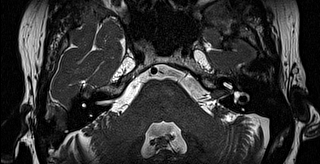
Routine clinical MRI of the inner ear region (axial, 3 T), female patient; right side of the patient on the left.
Slice 50 of 80, T2-weighted 3D SPACE (0.5 mm spacing, numbered from below).
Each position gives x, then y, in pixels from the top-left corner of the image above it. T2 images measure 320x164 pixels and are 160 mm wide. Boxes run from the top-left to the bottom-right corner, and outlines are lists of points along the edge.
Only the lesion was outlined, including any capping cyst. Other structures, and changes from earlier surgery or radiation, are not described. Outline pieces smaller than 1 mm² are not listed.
Acoustic neuroma (vestibular schwannoma) on the left, outline (x=212, y=97), (x=214, y=99), (x=218, y=99), (x=220, y=97), (x=223, y=97), (x=223, y=96), (x=229, y=94), (x=230, y=90), (x=217, y=90), (x=217, y=91), (x=214, y=91), (x=212, y=93). It measures 9.6 x 4.4 mm on this slice (longest diameter and the width at right angles to it).
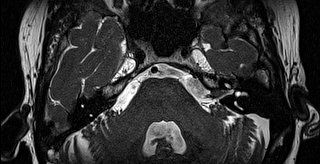
Slice 52 of 80.
The tumor on this image: box x1=211, y1=90, x2=227, y2=98. It measures 8.2 x 3.8 mm on this slice (longest diameter and the width at right angles to it).
These levels pass through the middle part of the tumor, which is 5.5 mm tall in all.